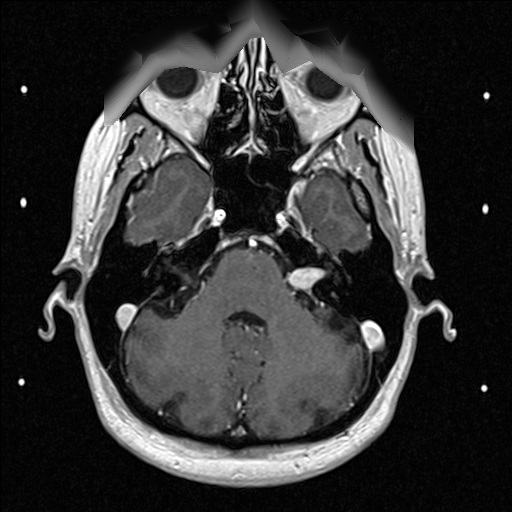
Stereotactic planning MRI (1.5 T), axial, 54-year-old woman. Standard radiological display.
Post-gadolinium T1-weighted, slice 51 of 120 (counted upward, 1.5 mm apart).
FINDINGS:
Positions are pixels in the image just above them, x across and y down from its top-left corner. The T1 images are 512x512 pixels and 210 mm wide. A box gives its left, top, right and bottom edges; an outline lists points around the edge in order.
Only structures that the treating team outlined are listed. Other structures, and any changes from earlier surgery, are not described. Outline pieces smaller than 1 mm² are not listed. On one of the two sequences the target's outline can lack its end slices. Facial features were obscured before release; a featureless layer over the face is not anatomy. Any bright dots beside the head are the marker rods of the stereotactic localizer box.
Vestibular schwannoma on the left, outline [288,281], [289,276], [293,271], [299,268], [314,268], [322,269], [326,272], [323,277], [314,284], [311,287], [304,290], [298,289], [294,287]. On this slice it is 16 mm along its longest axis and 9 mm across. Enhancement is strong and mostly uniform.
Left cochlea: box {"left": 324, "top": 261, "right": 335, "bottom": 269}.
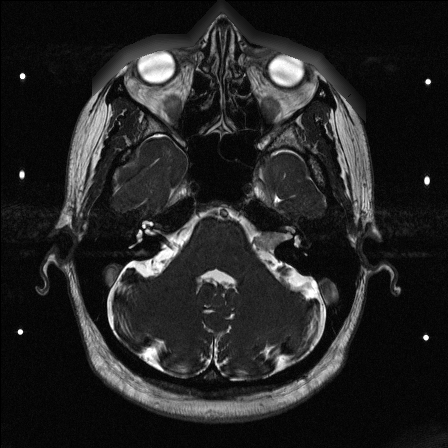
CISS image at about the same level (slice 36 of 80).
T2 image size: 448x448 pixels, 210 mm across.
The tumor on this image: outline [287,236], [284,240], [274,249], [268,251], [263,251], [259,249], [254,244], [255,239], [258,235], [263,233], [277,232], [283,234]. On this slice it is 16 mm along its longest axis and 9 mm across. It is darker than the cerebrospinal fluid.
Left cochlea: box {"left": 285, "top": 227, "right": 295, "bottom": 233}.
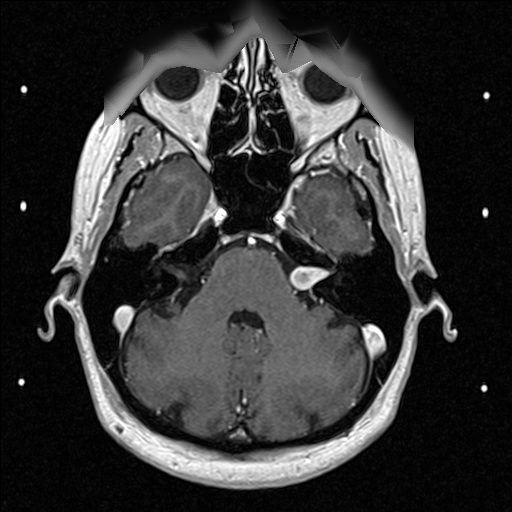
Next slice up, post-gadolinium T1-weighted (52 of 120).
The tumor on this image: outline [289,281], [291,272], [295,268], [301,266], [322,268], [325,270], [327,274], [327,277], [307,290], [303,291], [297,289]. On this slice it is 16 mm along its longest axis and 9.9 mm across. The lesion enhances.
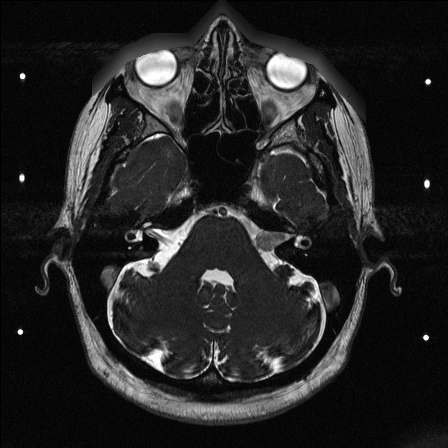
CISS image at about the same level (slice 37 of 80).
The tumor on this image: outline [288,237], [288,240], [270,252], [262,251], [255,244], [257,236], [260,233], [265,231], [283,233], [287,234]. On this slice it is 16 mm along its longest axis and 9.9 mm across.
Left cochlea: box {"left": 288, "top": 227, "right": 293, "bottom": 231}.
IMPRESSION:
The tumor is at its widest on T1 slice 52: 16 x 9.9 mm. Over all slices it is 10 mm tall, with a volume of 0.57 cm³.
At their closest over all slices, the outlines of the tumor and the cochlea are 2.1 mm apart.